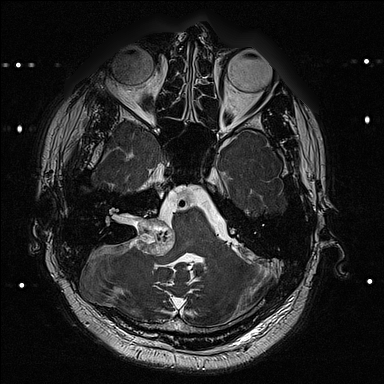
33-year-old male patient. Axial 1.5 T MRI through the skull base and posterior fossa, done to plan Gamma Knife treatment; right side of the patient on the left.
High-resolution T2-weighted image, slice 26/40 from the bottom; slice spacing 1.5 mm.
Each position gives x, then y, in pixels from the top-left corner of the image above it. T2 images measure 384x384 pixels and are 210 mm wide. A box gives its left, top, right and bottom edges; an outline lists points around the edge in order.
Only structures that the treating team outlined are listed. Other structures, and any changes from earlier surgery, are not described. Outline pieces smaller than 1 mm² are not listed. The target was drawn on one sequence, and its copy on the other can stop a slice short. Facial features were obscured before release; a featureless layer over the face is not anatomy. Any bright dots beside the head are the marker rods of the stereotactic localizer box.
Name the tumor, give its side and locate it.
There is a right-sided vestibular schwannoma (acoustic neuroma), box left=130, top=216, right=175, bottom=255. On this slice it is 28 mm along its longest axis and 21 mm across.
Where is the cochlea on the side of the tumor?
Cochlea on the right, box left=109, top=208, right=119, bottom=215.
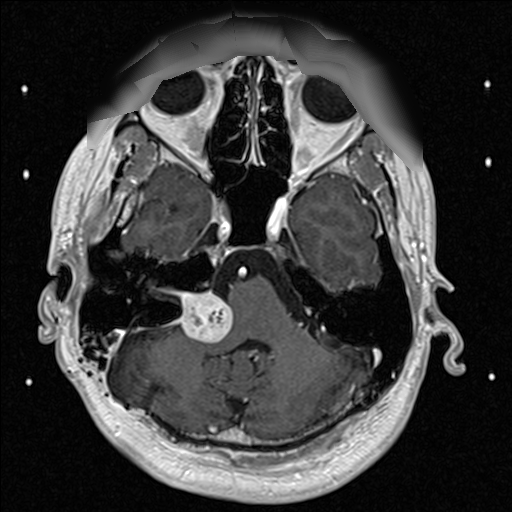
Contrast-enhanced T1-weighted 3D gradient-echo image at about the same level (slice 35 of 120).
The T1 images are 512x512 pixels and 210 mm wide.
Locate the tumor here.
The tumor on this image: box left=173, top=291, right=233, bottom=343. On this slice it is 28 mm along its longest axis and 21 mm across. It enhances and is brighter than brain.
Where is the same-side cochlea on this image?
Cochlea on the right, box left=145, top=280, right=158, bottom=290.
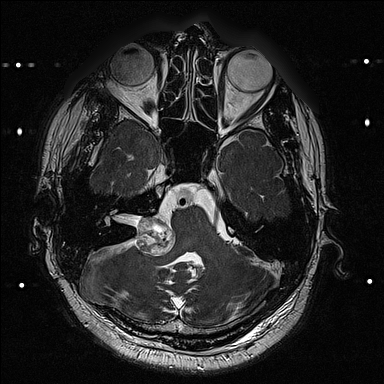
Slice 27 of 40, high-resolution T2-weighted.
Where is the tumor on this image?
The tumor on this image: box left=136, top=216, right=175, bottom=255. On this slice it is 25 mm along its longest axis and 21 mm across.
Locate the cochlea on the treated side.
Cochlea on the right, box left=110, top=210, right=118, bottom=215.
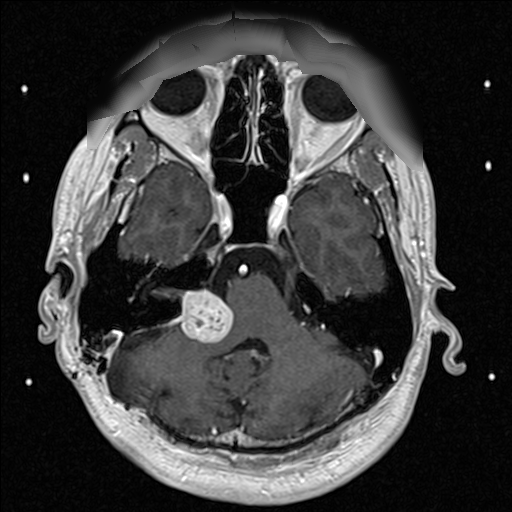
Contrast-enhanced T1-weighted 3D gradient-echo image at about the same level (slice 36 of 120).
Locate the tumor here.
The tumor on this image: box left=181, top=290, right=233, bottom=343. On this slice it is 25 mm along its longest axis and 21 mm across.
The tumor is at its widest on T1 slice 35: 28 x 21 mm. Over all slices it is 22 mm tall, with a volume of 4.8 cm³.
The shortest distance from the tumor to the cochlea, over all slices, is 7 mm.